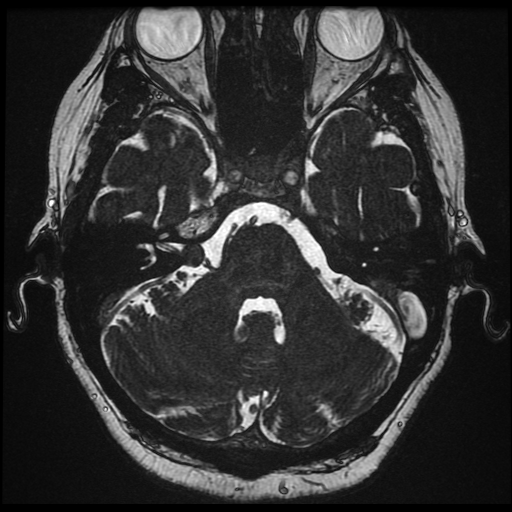
Routine MRI of the internal auditory meatuses and cerebellopontine angles, axial plane, 1.5 T, female patient. The patient's left is on the viewer's right. The plane is angled, so extents across slices are measured along the stack.
Slice 38 of 64, high-resolution T2-weighted (FIESTA) (0.5 mm spacing, numbered from below).
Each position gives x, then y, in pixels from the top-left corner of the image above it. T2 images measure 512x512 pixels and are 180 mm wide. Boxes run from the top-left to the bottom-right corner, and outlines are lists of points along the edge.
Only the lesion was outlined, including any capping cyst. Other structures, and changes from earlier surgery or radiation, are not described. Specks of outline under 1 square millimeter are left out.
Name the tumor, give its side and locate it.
Right vestibular schwannoma: box (x1=183 y1=243 x2=204 y2=268). It measures 9.2 x 8.5 mm on this slice (longest diameter and the width at right angles to it). Compared with the bright fluid it appears gray.
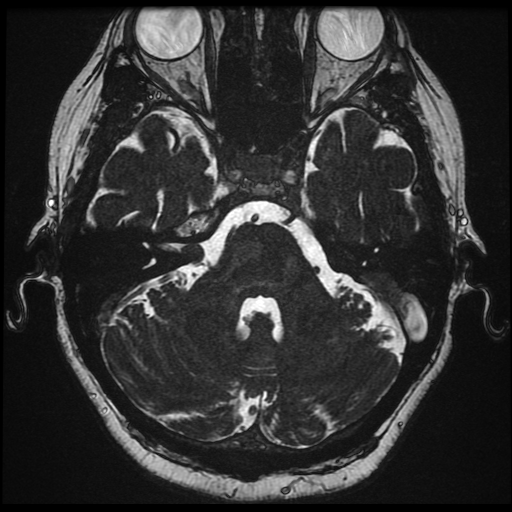
Slice 40 of 64.
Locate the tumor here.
Schwannoma, box (x1=183 y1=244 x2=203 y2=261). It measures 7.5 x 6.5 mm on this slice (longest diameter and the width at right angles to it).
Largest axial size 9.2 x 8.5 mm, craniocaudal extent 5 mm, volume 0.18 cm³ (from the T2 outlines on all slices).